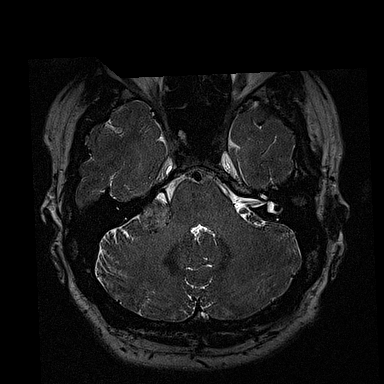
Routine clinical MRI of the inner ear region (axial, 3 T), man; right side of the patient on the left.
Slice 36 of 60, heavily T2-weighted (0.5 mm spacing, numbered from below).
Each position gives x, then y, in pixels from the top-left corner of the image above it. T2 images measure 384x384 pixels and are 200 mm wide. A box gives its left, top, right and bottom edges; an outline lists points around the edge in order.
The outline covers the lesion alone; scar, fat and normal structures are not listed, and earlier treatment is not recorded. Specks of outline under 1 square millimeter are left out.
There is a right-sided acoustic neuroma (vestibular schwannoma), outline (163, 200), (153, 200), (142, 211), (140, 215), (140, 219), (142, 221), (142, 226), (144, 228), (149, 228), (151, 230), (158, 230), (160, 228), (163, 228), (166, 225), (170, 214), (170, 208), (167, 204), (165, 204). Longest in-plane diameter 18 mm, perpendicular width 14 mm. Its signal is lower than that of CSF on this sequence.
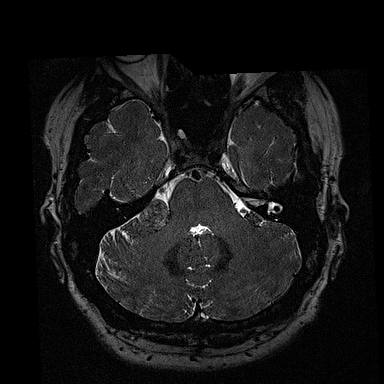
1 mm higher: slice 38/60.
The tumor on this image: outline (163, 200), (161, 200), (161, 199), (152, 200), (147, 205), (147, 207), (142, 211), (141, 216), (140, 216), (140, 222), (144, 226), (155, 227), (155, 226), (160, 225), (165, 220), (166, 215), (168, 213), (168, 207). Longest in-plane diameter 17 mm, perpendicular width 13 mm. It is darker than the cerebrospinal fluid.
These levels pass through the middle part of a right acoustic neuroma (vestibular schwannoma) that spans 16 mm from bottom to top.